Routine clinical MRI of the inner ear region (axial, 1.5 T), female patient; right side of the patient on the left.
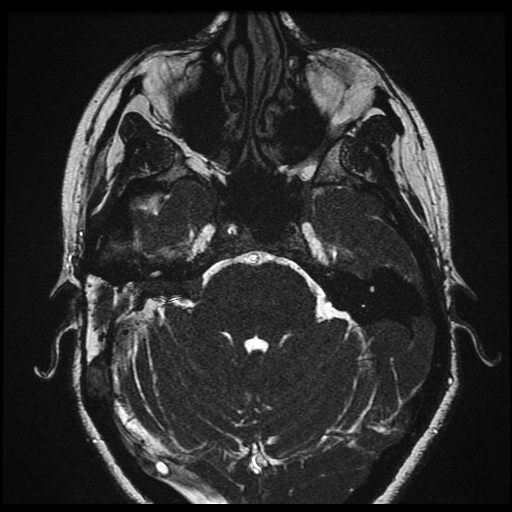
Slice 53 of 84, high-resolution T2-weighted (FIESTA) (0.5 mm spacing, numbered from below).
FINDINGS:
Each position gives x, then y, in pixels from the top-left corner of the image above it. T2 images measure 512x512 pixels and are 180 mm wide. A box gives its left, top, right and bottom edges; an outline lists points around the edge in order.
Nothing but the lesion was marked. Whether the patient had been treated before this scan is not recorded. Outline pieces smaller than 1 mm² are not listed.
There is a right-sided vestibular schwannoma (acoustic neuroma), outline (202,278), (197,276), (191,281), (177,282), (174,284), (166,282), (137,283), (135,287), (137,289), (144,289), (149,296), (152,297), (180,294), (183,298), (190,298), (195,302), (200,294), (200,281). On this slice it is 24 mm along its longest axis and 9.4 mm across. It is darker than the cerebrospinal fluid.
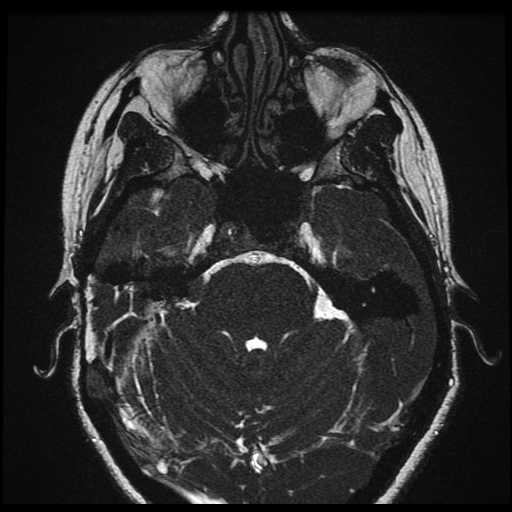
Slice 55 of 84.
The tumor on this image: 2 parts, outline (201,277), (198,277), (197,279), (195,279), (192,283), (190,283), (188,285), (188,287), (189,287), (188,299), (190,301), (194,301), (195,303), (198,303), (200,301), (200,296), (202,294), (203,279); box (x1=136 y1=282 x2=153 y2=291). Compared with the bright fluid it appears gray.
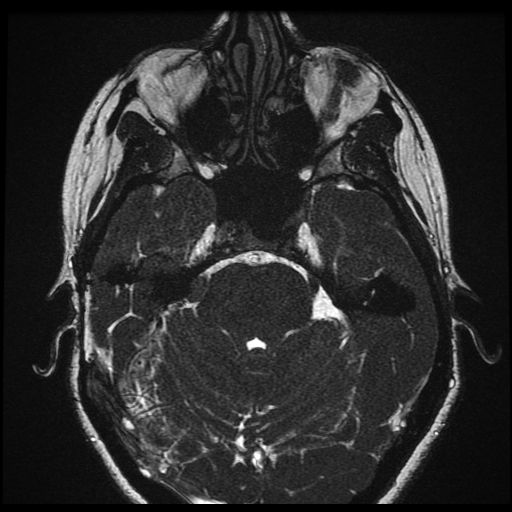
Slice 57 of 84.
The tumor on this image: 2 parts, outline (203,278), (198,278), (190,286), (190,291), (188,292), (188,299), (190,301), (198,302), (200,300), (200,298), (202,297), (204,289), (205,289), (205,280); box (x1=132 y1=281 x2=152 y2=294). Compared with the bright fluid it appears gray.
IMPRESSION:
These levels pass through the upper part of the tumor, which is 20 mm tall in all.